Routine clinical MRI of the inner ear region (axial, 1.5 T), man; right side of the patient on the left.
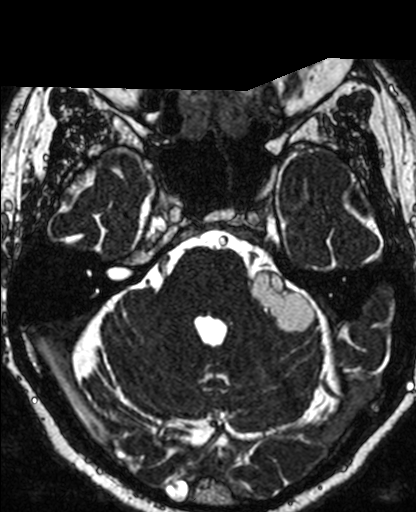
Heavily T2-weighted 3D CISS image, slice 43/64 from the bottom; slice spacing 0.7 mm.
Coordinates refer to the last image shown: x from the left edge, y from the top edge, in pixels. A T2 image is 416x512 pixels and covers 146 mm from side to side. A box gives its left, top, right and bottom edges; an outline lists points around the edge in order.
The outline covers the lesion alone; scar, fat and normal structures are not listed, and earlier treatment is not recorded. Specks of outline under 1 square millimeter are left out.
Vestibular schwannoma on the left, box (x1=252 y1=270 x2=314 y2=334). On this slice it is 27 mm along its longest axis and 15 mm across. It is darker than the cerebrospinal fluid.
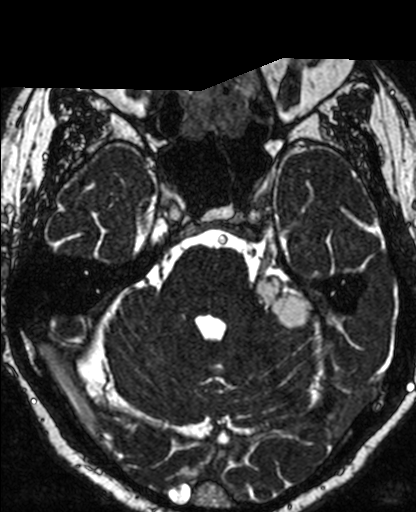
Slice 45 of 64, 1.4 mm higher.
Schwannoma, box (x1=257 y1=275 x2=312 y2=329). On this slice it is 22 mm along its longest axis and 14 mm across.
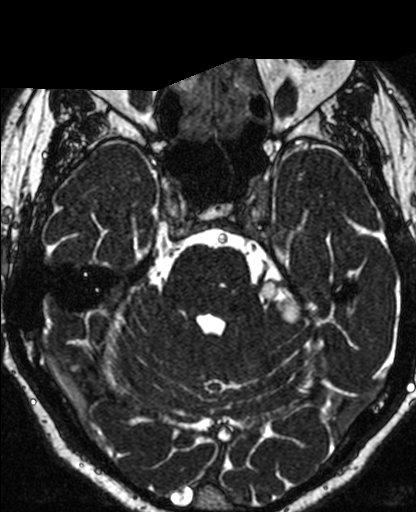
Slice 47 of 64, 1.4 mm higher.
Schwannoma, 2 parts, box (x1=279 y1=301 x2=299 y2=322); box (x1=261 y1=281 x2=278 y2=299). Its signal is lower than that of CSF on this sequence.
These levels pass through the upper part of the tumor, which is 22 mm tall in all.